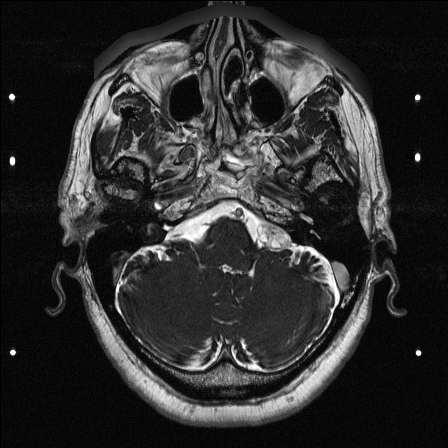
Stereotactic planning MRI (1.5 T), axial, 61-year-old man. Standard radiological display.
Slice 37 of 80, high-resolution T2-weighted (CISS) (1.5 mm spacing, numbered from below).
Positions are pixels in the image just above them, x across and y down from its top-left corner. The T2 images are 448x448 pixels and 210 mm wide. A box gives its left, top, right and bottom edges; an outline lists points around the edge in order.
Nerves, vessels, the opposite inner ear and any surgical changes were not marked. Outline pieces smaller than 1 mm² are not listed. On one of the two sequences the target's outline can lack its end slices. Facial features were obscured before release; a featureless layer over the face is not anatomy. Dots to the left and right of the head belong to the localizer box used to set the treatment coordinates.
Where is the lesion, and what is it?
Vestibular schwannoma (acoustic neuroma) on the left, outline [291,245], [288,248], [276,252], [269,250], [258,238], [257,232], [258,227], [259,225], [266,223], [271,223], [278,226], [289,235], [292,241]. It measures 18 x 12 mm on this slice (longest diameter and the width at right angles to it).
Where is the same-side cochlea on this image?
The left cochlea: box {"left": 300, "top": 214, "right": 312, "bottom": 223}.
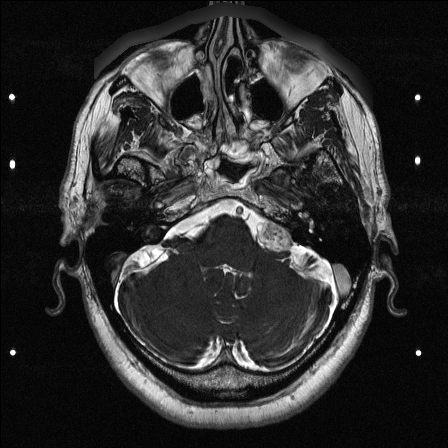
Slice 38 of 80, high-resolution T2-weighted (CISS).
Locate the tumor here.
Schwannoma, outline [292,245], [286,252], [274,252], [268,250], [258,240], [256,229], [258,224], [268,220], [281,226], [290,234], [293,241]. It measures 19 x 13 mm on this slice (longest diameter and the width at right angles to it).
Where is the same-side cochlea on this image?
The left cochlea: 2 parts, box {"left": 298, "top": 212, "right": 302, "bottom": 218}; box {"left": 303, "top": 213, "right": 308, "bottom": 217}.
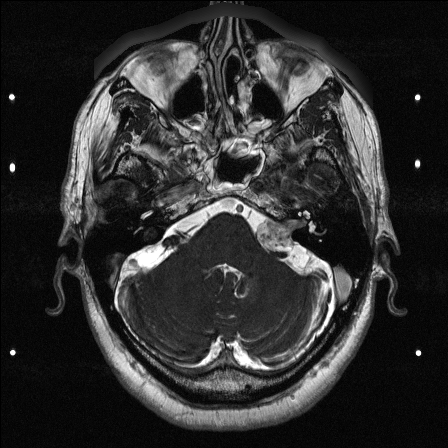
Slice 39 of 80, high-resolution T2-weighted (CISS).
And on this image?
Schwannoma, outline [301,227], [293,232], [292,236], [293,246], [289,252], [285,253], [274,252], [267,250], [259,242], [256,234], [259,225], [267,218], [277,222], [290,220], [299,223]. It measures 22 x 18 mm on this slice (longest diameter and the width at right angles to it).
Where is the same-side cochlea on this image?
The left cochlea: 2 parts, box {"left": 303, "top": 210, "right": 310, "bottom": 219}; box {"left": 298, "top": 212, "right": 302, "bottom": 216}.
These levels pass through the lower part of the tumor, which is 15 mm tall in all.
The shortest distance from the tumor to the cochlea, over all slices, is 1.2 mm.